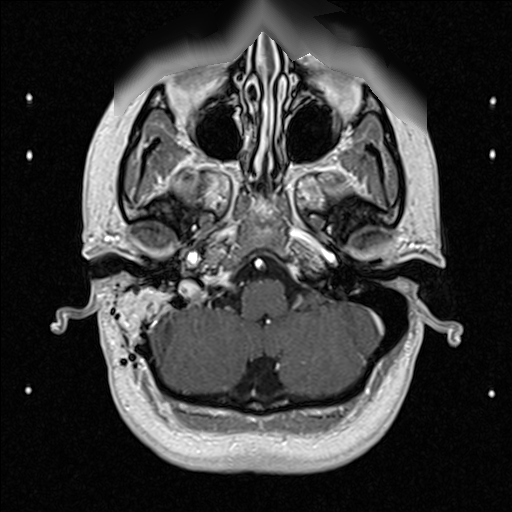
MRI through the posterior fossa, axial plane, 1.5 T. 43-year-old woman; planning study for stereotactic radiosurgery. Anterior is up and the patient's left is on the viewer's right.
Slice 32 of 120, contrast-enhanced T1-weighted (1.5 mm spacing, numbered from below).
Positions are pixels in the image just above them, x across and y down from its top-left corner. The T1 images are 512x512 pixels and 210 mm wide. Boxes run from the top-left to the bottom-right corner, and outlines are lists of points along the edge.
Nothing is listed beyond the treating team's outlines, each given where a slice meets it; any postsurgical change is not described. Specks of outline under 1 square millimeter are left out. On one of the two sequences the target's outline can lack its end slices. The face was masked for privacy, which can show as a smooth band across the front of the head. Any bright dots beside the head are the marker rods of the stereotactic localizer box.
Vestibular schwannoma (acoustic neuroma) on the right, box {"left": 228, "top": 283, "right": 235, "bottom": 289}. It measures 3.2 x 2.8 mm on this slice (longest diameter and the width at right angles to it). It enhances and is brighter than brain. This slice clips the lower edge of the tumor.
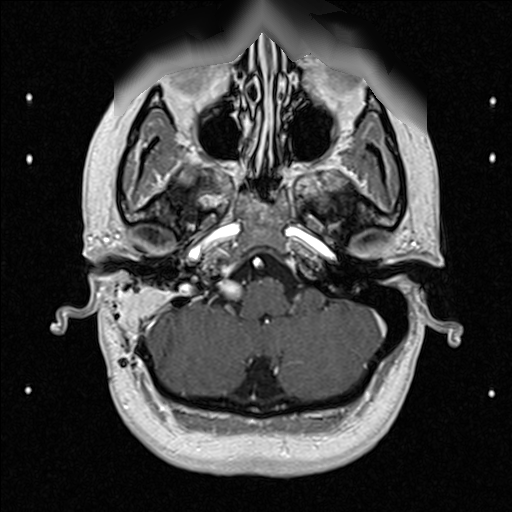
Contrast-enhanced T1-weighted, one slice higher (33/120).
Tumor: box {"left": 217, "top": 280, "right": 242, "bottom": 300}. It measures 11 x 7.2 mm on this slice (longest diameter and the width at right angles to it). The lesion enhances.
These levels pass through the lower part of a right vestibular schwannoma (acoustic neuroma) that spans 24 mm from bottom to top.